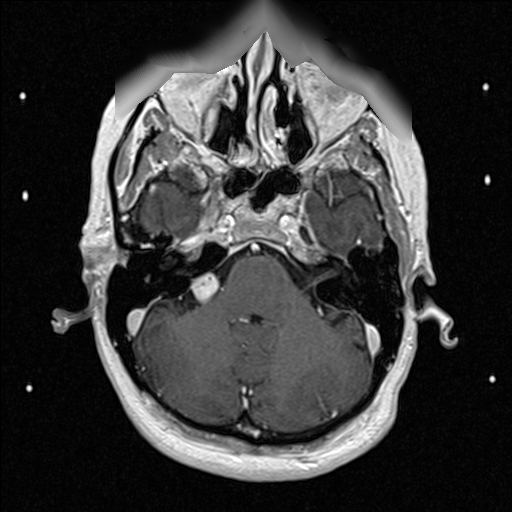
Stereotactic planning MRI (1.5 T), axial, 63-year-old female patient. Standard radiological display.
Contrast-enhanced T1-weighted 3D gradient-echo, slice 43 of 120 (counted upward, 1.5 mm apart).
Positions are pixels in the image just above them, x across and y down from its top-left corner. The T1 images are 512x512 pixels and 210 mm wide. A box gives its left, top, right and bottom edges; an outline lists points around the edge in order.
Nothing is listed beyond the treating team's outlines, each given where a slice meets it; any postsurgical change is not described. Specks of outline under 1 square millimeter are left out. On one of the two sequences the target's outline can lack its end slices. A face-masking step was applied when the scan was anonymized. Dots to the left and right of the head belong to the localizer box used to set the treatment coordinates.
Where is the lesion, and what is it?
Acoustic neuroma (vestibular schwannoma) on the right, outline [214, 275], [219, 282], [218, 289], [205, 303], [196, 298], [192, 289], [192, 285], [194, 280], [209, 273]. On this slice it is 13 mm along its longest axis and 11 mm across. It enhances and is brighter than brain.
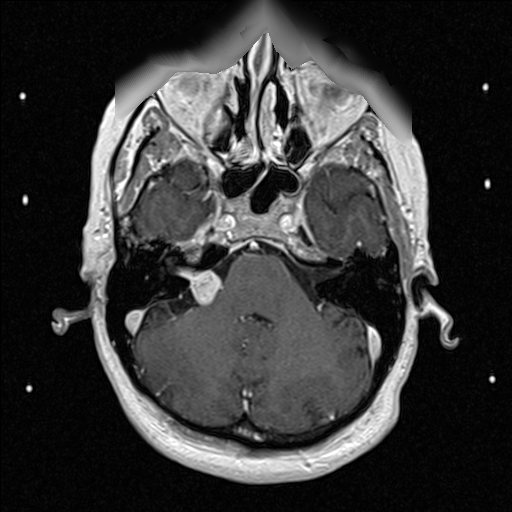
Contrast-enhanced T1-weighted 3D gradient-echo, one slice higher (44/120).
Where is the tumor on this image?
The tumor on this image: outline [212, 302], [207, 305], [201, 304], [198, 302], [191, 289], [190, 281], [181, 275], [182, 272], [211, 271], [219, 278], [221, 284], [219, 289]. On this slice it is 17 mm along its longest axis and 13 mm across. It enhances strongly and fairly evenly.
These levels pass through the lower part of a right acoustic neuroma (vestibular schwannoma) that spans 14 mm from bottom to top.